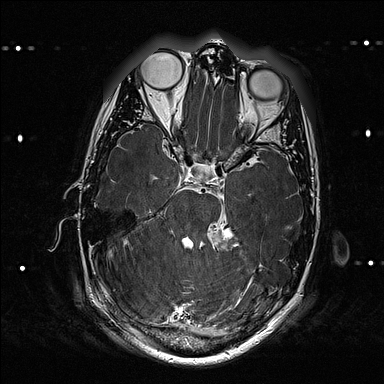
MRI through the posterior fossa, axial plane, 1.5 T. 55-year-old woman; planning study for stereotactic radiosurgery. Anterior is up and the patient's left is on the viewer's right.
T2-weighted 3D turbo spin-echo image, slice 27/40 from the bottom; slice spacing 1.5 mm.
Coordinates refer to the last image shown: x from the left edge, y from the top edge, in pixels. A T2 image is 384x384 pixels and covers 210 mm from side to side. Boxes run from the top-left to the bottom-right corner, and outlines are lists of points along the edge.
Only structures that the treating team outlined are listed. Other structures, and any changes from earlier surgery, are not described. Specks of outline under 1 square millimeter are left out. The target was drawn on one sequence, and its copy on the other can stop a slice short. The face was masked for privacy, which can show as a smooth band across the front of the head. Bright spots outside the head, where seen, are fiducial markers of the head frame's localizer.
There is a left-sided vestibular schwannoma, outline (x=235, y=244), (x=228, y=249), (x=220, y=248), (x=213, y=245), (x=208, y=234), (x=208, y=230), (x=211, y=224), (x=213, y=222), (x=217, y=224), (x=221, y=230), (x=225, y=234), (x=234, y=238), (x=235, y=239). Longest in-plane diameter 17 mm, perpendicular width 11 mm.
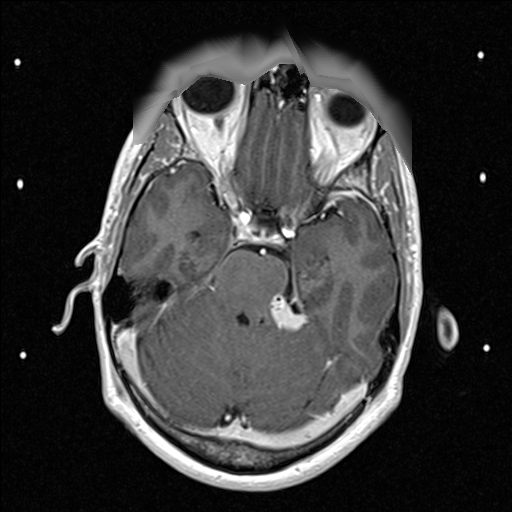
The matching post-gadolinium T1-weighted slice (56 of 120).
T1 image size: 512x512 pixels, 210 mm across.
The tumor on this image: outline (x=276, y=295), (x=282, y=296), (x=287, y=304), (x=295, y=312), (x=301, y=313), (x=306, y=316), (x=306, y=322), (x=297, y=330), (x=286, y=328), (x=276, y=323), (x=271, y=309), (x=272, y=302). Longest in-plane diameter 17 mm, perpendicular width 10 mm. The lesion enhances.
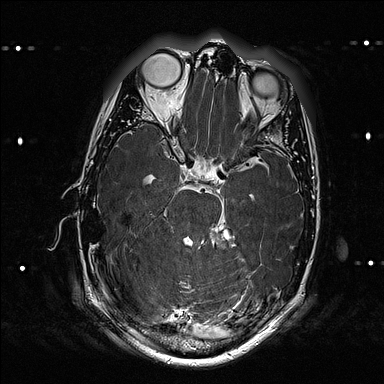
Slice 28 of 40, T2-weighted 3D turbo spin-echo.
The tumor on this image: outline (x=231, y=245), (x=228, y=247), (x=218, y=245), (x=215, y=242), (x=212, y=237), (x=210, y=237), (x=210, y=234), (x=212, y=227), (x=217, y=228), (x=219, y=231), (x=227, y=239), (x=230, y=238), (x=232, y=239), (x=232, y=242). Longest in-plane diameter 14 mm, perpendicular width 7.5 mm.
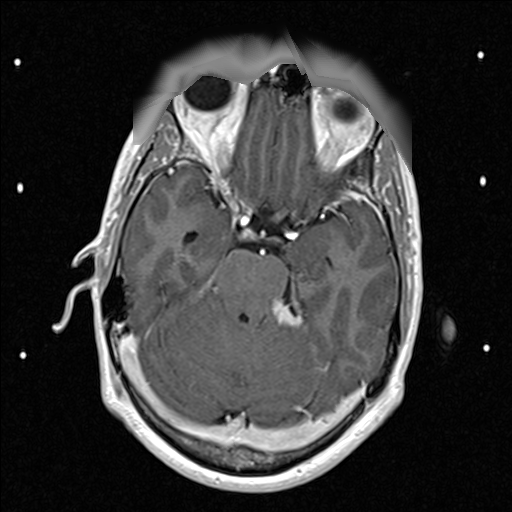
The matching post-gadolinium T1-weighted slice (57 of 120).
The tumor on this image: outline (x=276, y=302), (x=281, y=303), (x=294, y=318), (x=299, y=316), (x=300, y=317), (x=302, y=320), (x=300, y=325), (x=297, y=327), (x=290, y=326), (x=285, y=323), (x=277, y=314), (x=274, y=313), (x=273, y=310). Longest in-plane diameter 14 mm, perpendicular width 6.6 mm. The tumor's outline ends on this slice.
These levels pass through the upper part of the tumor, which is 22 mm tall in all.